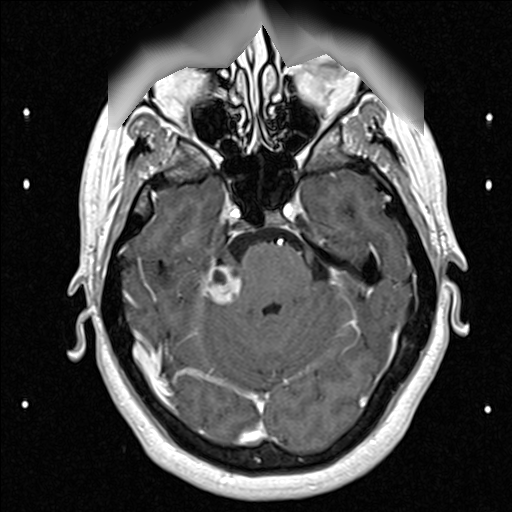
Axial MRI of the head at 1.5 T in a 54-year-old woman, acquired for Gamma Knife radiosurgery planning. The patient's right is on the left of the image.
Contrast-enhanced T1-weighted 3D gradient-echo image, slice 44/120 from the bottom; slice spacing 1.5 mm.
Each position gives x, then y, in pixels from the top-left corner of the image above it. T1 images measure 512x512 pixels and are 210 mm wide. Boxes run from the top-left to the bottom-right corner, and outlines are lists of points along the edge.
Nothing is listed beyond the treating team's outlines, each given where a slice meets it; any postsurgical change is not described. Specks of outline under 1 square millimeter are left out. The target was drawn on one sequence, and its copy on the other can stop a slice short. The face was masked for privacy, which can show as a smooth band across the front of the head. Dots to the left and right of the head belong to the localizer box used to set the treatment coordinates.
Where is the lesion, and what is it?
Right vestibular schwannoma: outline (214, 301), (206, 288), (208, 280), (212, 272), (219, 266), (228, 267), (240, 271), (242, 282), (238, 298), (231, 303), (224, 304), (219, 304). On this slice it is 16 mm along its longest axis and 15 mm across. It enhances unevenly, with darker areas inside.
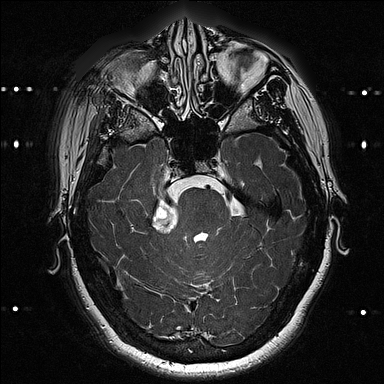
T2-weighted 3D turbo spin-echo image at about the same level (slice 25 of 40).
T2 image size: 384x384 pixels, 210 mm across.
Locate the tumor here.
Tumor: outline (176, 211), (177, 217), (176, 222), (174, 227), (171, 229), (165, 231), (162, 231), (154, 224), (153, 222), (154, 216), (160, 207), (169, 207), (174, 209). On this slice it is 14 mm along its longest axis and 13 mm across.
This level passes through the upper part of the tumor, which is 21 mm tall in all.